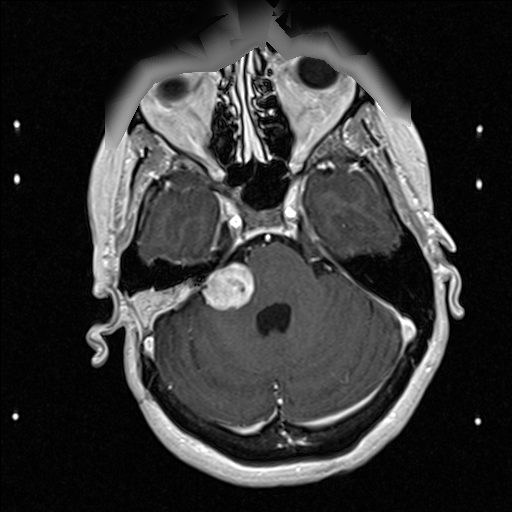
MRI through the posterior fossa, axial plane, 1.5 T. 54-year-old female patient; planning study for stereotactic radiosurgery. Anterior is up and the patient's left is on the viewer's right.
Slice 38 of 120, contrast-enhanced T1-weighted 3D gradient-echo (1.5 mm spacing, numbered from below).
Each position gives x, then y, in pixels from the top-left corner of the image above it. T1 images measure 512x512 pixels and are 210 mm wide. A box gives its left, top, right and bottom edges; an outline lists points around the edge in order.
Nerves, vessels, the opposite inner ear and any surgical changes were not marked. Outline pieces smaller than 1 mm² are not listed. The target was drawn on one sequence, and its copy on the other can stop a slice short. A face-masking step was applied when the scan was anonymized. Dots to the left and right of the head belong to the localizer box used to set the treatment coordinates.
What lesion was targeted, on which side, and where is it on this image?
There is a right-sided vestibular schwannoma, outline (210,305), (203,293), (204,283), (211,274), (234,263), (243,265), (249,270), (254,285), (253,292), (247,303), (238,309), (225,310), (216,309). On this slice it is 22 mm along its longest axis and 19 mm across. It is bright after contrast.
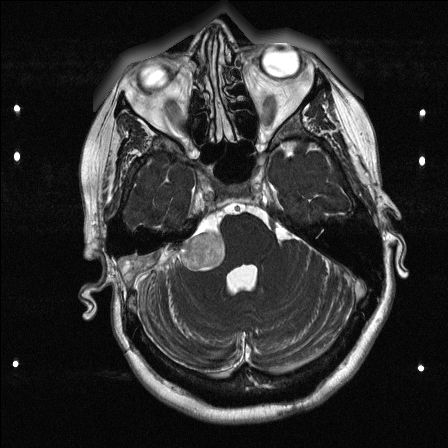
Heavily T2-weighted 3D CISS image at about the same level (slice 38 of 80).
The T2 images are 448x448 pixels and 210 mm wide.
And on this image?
The tumor on this image: outline (224,241), (224,255), (220,263), (211,269), (199,271), (191,270), (186,266), (180,256), (181,247), (187,239), (207,230), (218,233). On this slice it is 22 mm along its longest axis and 18 mm across. It is darker than the cerebrospinal fluid.
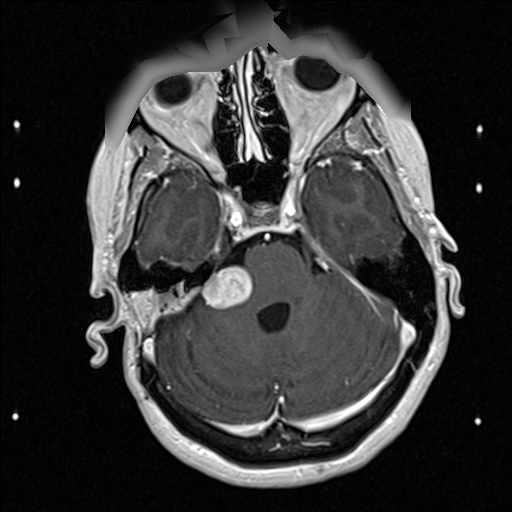
Contrast-enhanced T1-weighted 3D gradient-echo, one slice higher (39/120).
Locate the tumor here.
The tumor on this image: outline (202,294), (205,286), (216,274), (223,269), (238,267), (246,270), (251,279), (252,291), (249,298), (242,303), (227,308), (217,308), (207,304). On this slice it is 21 mm along its longest axis and 16 mm across. Enhancement is strong and mostly uniform.
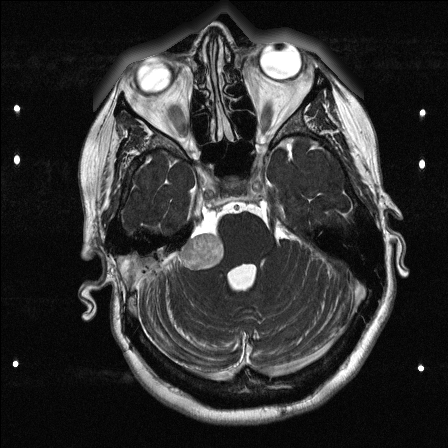
Heavily T2-weighted 3D CISS image at about the same level (slice 39 of 80).
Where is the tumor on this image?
The tumor on this image: outline (219,238), (222,244), (223,254), (217,262), (198,270), (183,266), (180,254), (191,239), (197,235), (207,233), (214,234). On this slice it is 21 mm along its longest axis and 16 mm across. It is darker than the cerebrospinal fluid.
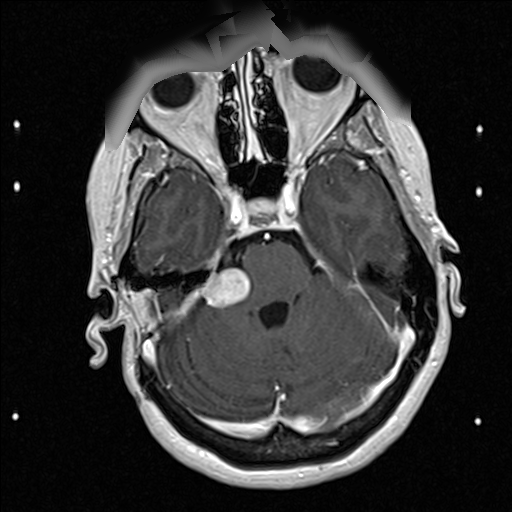
Contrast-enhanced T1-weighted 3D gradient-echo, one slice higher (40/120).
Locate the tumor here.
The tumor on this image: outline (203,296), (204,289), (215,274), (219,275), (226,270), (238,269), (244,272), (249,280), (250,290), (248,295), (242,300), (223,308), (214,307), (207,304). On this slice it is 20 mm along its longest axis and 16 mm across. The lesion enhances fairly homogeneously.
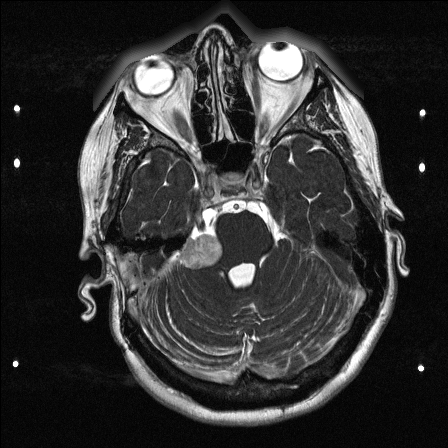
Heavily T2-weighted 3D CISS image at about the same level (slice 40 of 80).
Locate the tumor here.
The tumor on this image: outline (220,244), (221,253), (219,257), (216,261), (197,269), (184,266), (181,258), (181,252), (191,239), (194,240), (200,236), (212,236), (217,239). On this slice it is 20 mm along its longest axis and 14 mm across.
These levels pass through the upper part of a right vestibular schwannoma that spans 22 mm from bottom to top.